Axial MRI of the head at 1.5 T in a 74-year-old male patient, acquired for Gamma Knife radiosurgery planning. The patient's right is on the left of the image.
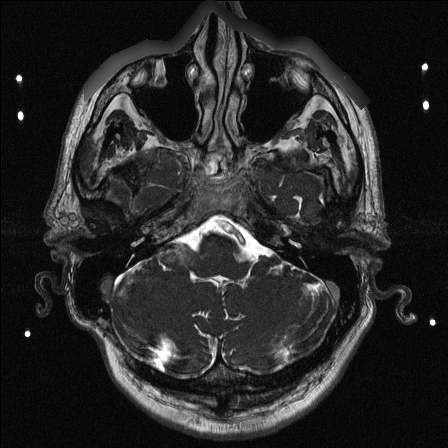
Slice 25 of 80, heavily T2-weighted 3D CISS (1.5 mm spacing, numbered from below).
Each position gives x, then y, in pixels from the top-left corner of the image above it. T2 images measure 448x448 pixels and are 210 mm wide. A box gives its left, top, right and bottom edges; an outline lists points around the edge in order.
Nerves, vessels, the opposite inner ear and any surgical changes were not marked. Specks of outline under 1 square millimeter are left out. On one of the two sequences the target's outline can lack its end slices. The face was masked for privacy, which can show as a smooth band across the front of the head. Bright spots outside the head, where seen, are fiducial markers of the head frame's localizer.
Right vestibular schwannoma: outline (x=190, y=253), (x=178, y=263), (x=164, y=263), (x=162, y=261), (x=158, y=256), (x=159, y=253), (x=162, y=249), (x=173, y=244), (x=183, y=243), (x=188, y=247). On this slice it is 15 mm along its longest axis and 9.3 mm across. Its signal is lower than that of CSF on this sequence.
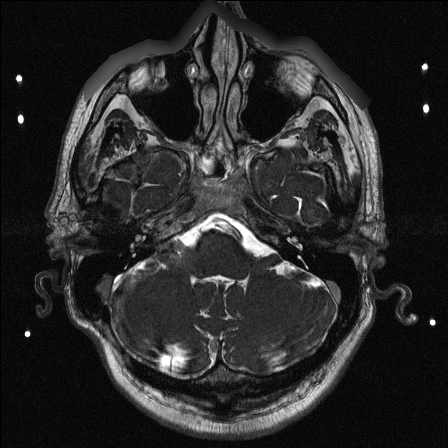
Slice 26 of 80, heavily T2-weighted 3D CISS.
Tumor: outline (x=186, y=248), (x=185, y=250), (x=181, y=257), (x=181, y=260), (x=177, y=264), (x=172, y=263), (x=164, y=263), (x=157, y=260), (x=154, y=257), (x=157, y=255), (x=153, y=253), (x=152, y=250), (x=150, y=249), (x=152, y=247), (x=151, y=245), (x=154, y=243), (x=176, y=241), (x=184, y=244). On this slice it is 17 mm along its longest axis and 11 mm across. It is darker than the cerebrospinal fluid.
The right cochlea: box x1=135, y1=234, x2=146, y2=242.
These levels pass through the lower part of a right vestibular schwannoma that spans 20 mm from bottom to top.
At its closest, the tumor reaches to within a millimeter of the cochlea.